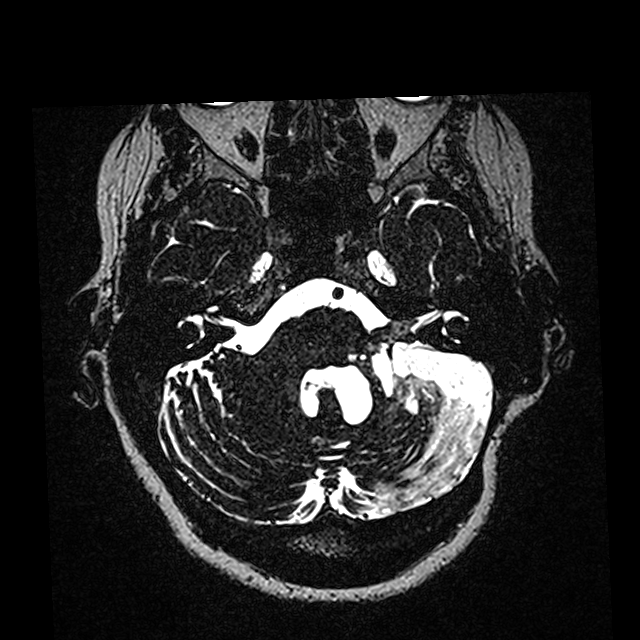
Axial MRI of the internal auditory canals at 1.5 T in a woman, from routine clinical care. The patient's right is on the left of the image.
T2-weighted 3D SPACE, slice 60 of 80 (counted upward, 0.6 mm apart).
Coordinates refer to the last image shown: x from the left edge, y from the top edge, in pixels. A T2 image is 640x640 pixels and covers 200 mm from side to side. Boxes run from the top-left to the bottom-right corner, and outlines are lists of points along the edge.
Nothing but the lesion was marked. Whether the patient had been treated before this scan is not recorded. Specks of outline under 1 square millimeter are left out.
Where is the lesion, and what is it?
On the patient's left side there is a vestibular schwannoma: outline (415 319), (393 320), (387 324), (377 327), (372 331), (370 339), (372 343), (393 343), (395 341), (413 341), (415 339), (415 336), (411 334), (410 329), (414 324). Longest in-plane diameter 15 mm, perpendicular width 8.5 mm. Compared with the bright fluid it appears gray.
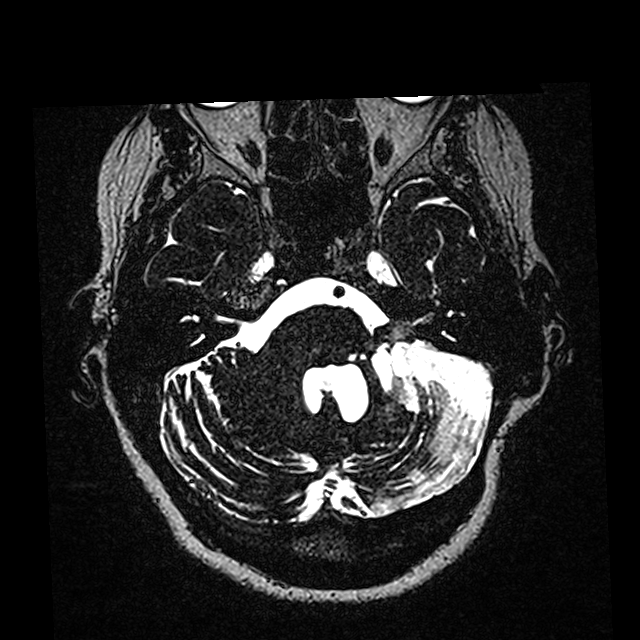
Slice 62 of 80, 1.2 mm higher.
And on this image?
The tumor on this image: outline (373 330), (373 340), (375 342), (375 345), (379 345), (379 343), (381 342), (413 343), (415 338), (414 327), (407 321), (397 321), (395 319), (392 319), (390 323), (382 327), (374 328). Longest in-plane diameter 13 mm, perpendicular width 9.1 mm. It is darker than the cerebrospinal fluid.
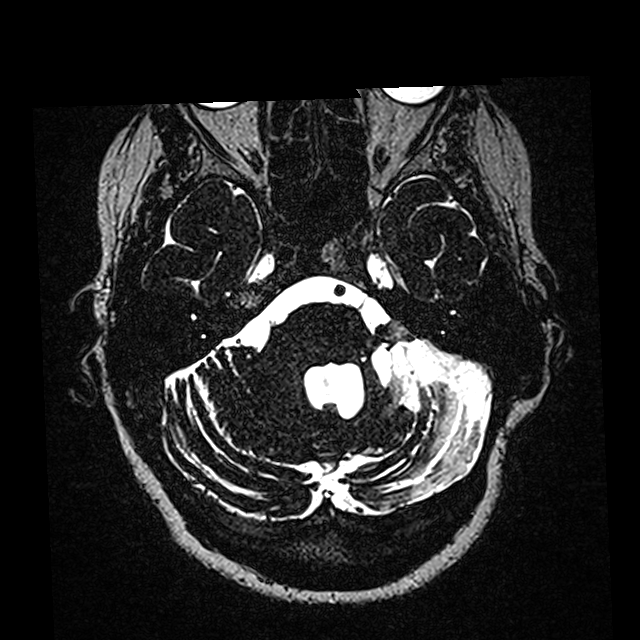
Slice 64 of 80, 1.2 mm higher.
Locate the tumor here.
The tumor on this image: outline (375 343), (380 344), (382 342), (394 343), (398 340), (412 339), (414 336), (398 321), (390 321), (386 325), (381 325), (379 327), (376 327). Longest in-plane diameter 12 mm, perpendicular width 6.9 mm.
Left vestibular schwannoma, 15 x 8.5 mm at its widest on T2, 22 mm craniocaudally; volume 0.94 cm³.